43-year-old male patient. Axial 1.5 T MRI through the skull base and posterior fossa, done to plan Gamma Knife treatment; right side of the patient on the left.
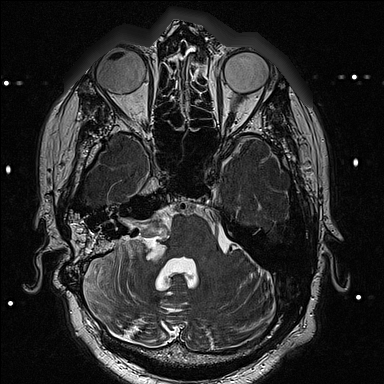
Thin-slice T2-weighted TSE image, slice 23/40 from the bottom; slice spacing 1.5 mm.
Findings:
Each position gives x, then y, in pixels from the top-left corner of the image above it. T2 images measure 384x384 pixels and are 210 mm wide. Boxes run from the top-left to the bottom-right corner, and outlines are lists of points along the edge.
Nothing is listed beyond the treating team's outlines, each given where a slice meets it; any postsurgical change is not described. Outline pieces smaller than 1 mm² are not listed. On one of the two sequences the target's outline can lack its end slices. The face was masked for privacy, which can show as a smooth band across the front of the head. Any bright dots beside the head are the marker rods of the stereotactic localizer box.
Right vestibular schwannoma: box x1=137, y1=214, x2=170, y2=241. It measures 18 x 15 mm on this slice (longest diameter and the width at right angles to it).
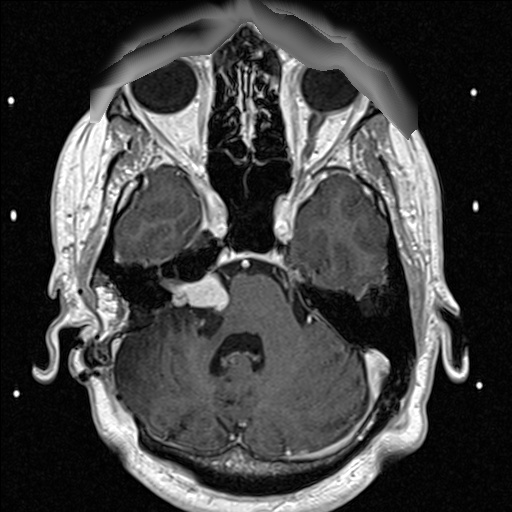
Contrast-enhanced T1-weighted image at about the same level (slice 59 of 120).
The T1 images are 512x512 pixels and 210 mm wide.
The tumor on this image: box x1=185, y1=275, x2=229, y2=311. It measures 18 x 15 mm on this slice (longest diameter and the width at right angles to it). Enhancement is strong and mostly uniform.
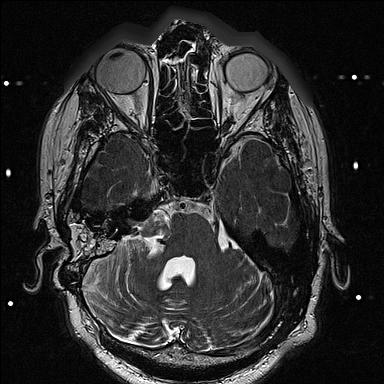
Thin-slice T2-weighted TSE, one slice higher (24/40).
The tumor on this image: box x1=139, y1=211, x2=172, y2=240. It measures 18 x 15 mm on this slice (longest diameter and the width at right angles to it). Its signal is lower than that of CSF on this sequence.
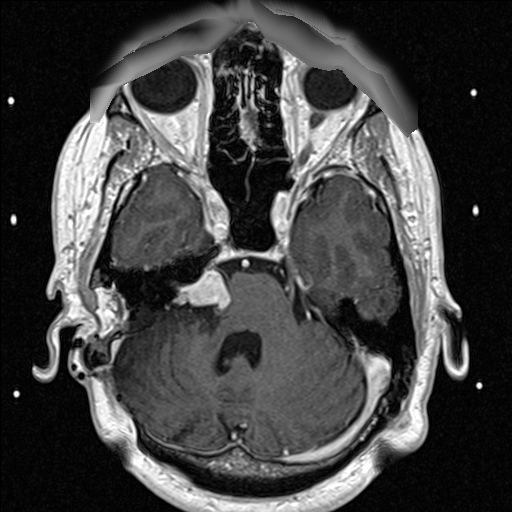
Contrast-enhanced T1-weighted image at about the same level (slice 60 of 120).
The tumor on this image: box x1=187, y1=272, x2=231, y2=310. It measures 19 x 15 mm on this slice (longest diameter and the width at right angles to it). Enhancement is strong and mostly uniform.
Summary:
Right vestibular schwannoma, 19 x 15 mm at its widest on T1, 24 mm craniocaudally; volume 2.8 cm³.